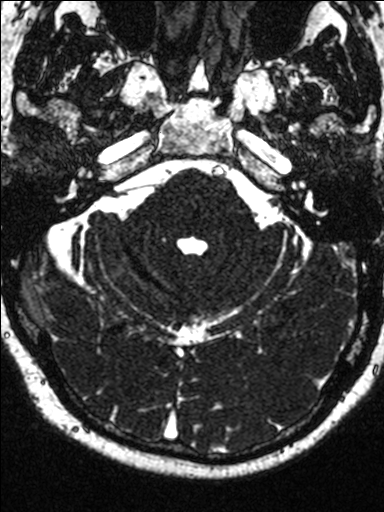
Axial MRI of the internal auditory canals at 1.5 T in a man, from routine clinical care. The patient's right is on the left of the image.
CISS, slice 35 of 64 (counted upward, 0.6 mm apart).
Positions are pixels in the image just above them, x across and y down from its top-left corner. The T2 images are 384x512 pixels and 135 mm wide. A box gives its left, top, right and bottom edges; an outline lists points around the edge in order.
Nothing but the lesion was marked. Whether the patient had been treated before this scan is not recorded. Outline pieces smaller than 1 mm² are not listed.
Right vestibular schwannoma: outline (84 183), (85 189), (88 189), (88 190), (91 190), (93 192), (97 192), (97 193), (105 193), (107 195), (112 195), (113 187), (111 187), (111 186), (101 186), (101 185), (97 185), (95 183). On this slice it is 11 mm along its longest axis and 4.5 mm across. This slice clips the lower edge of the tumor.
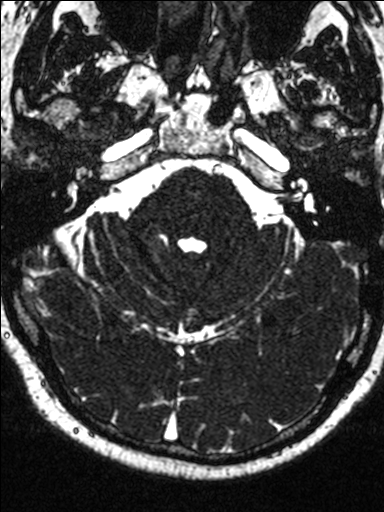
Slice 37 of 64, 1.2 mm higher.
Schwannoma, outline (82 185), (82 190), (94 191), (96 194), (109 194), (109 189), (100 185), (95 180), (87 180), (87 182), (84 185). On this slice it is 10 mm along its longest axis and 4.7 mm across.
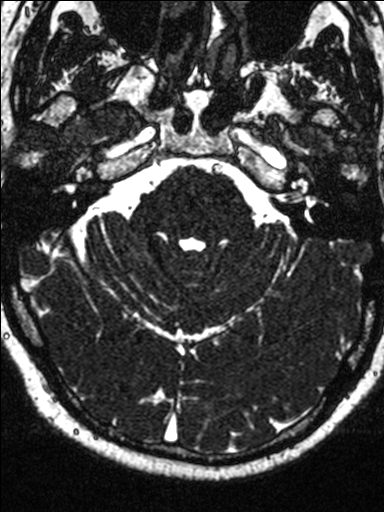
Slice 39 of 64, 1.2 mm higher.
Schwannoma, outline (79 184), (79 190), (81 190), (81 191), (89 192), (92 194), (105 194), (107 192), (107 187), (106 186), (99 186), (99 185), (96 185), (93 183), (81 183), (81 184). On this slice it is 10 mm along its longest axis and 4 mm across. It is darker than the cerebrospinal fluid.
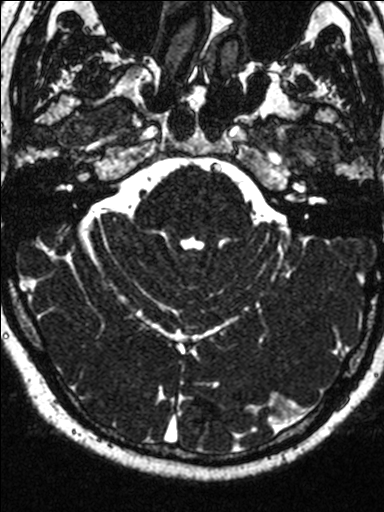
Slice 41 of 64, 1.2 mm higher.
Schwannoma, box {"x1": 81, "y1": 183, "x2": 101, "y2": 190}. On this slice it is 7.3 mm along its longest axis and 3.6 mm across. This is the highest slice with a tumor outline.
These levels pass through most of the tumor, which is 4.2 mm tall in all.